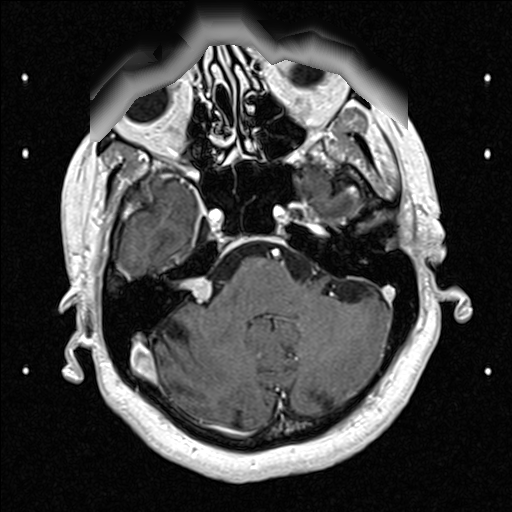
Stereotactic planning MRI (1.5 T), axial, 69-year-old woman. Standard radiological display.
Contrast-enhanced T1-weighted, slice 35 of 120 (counted upward, 1.5 mm apart).
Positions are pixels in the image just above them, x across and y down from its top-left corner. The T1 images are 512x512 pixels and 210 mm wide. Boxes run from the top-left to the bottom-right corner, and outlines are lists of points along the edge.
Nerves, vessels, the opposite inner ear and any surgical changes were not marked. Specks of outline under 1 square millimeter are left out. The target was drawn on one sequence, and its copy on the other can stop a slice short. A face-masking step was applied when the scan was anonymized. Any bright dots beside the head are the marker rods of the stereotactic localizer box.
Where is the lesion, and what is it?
On the patient's right side there is a vestibular schwannoma: box {"x1": 180, "y1": 278, "x2": 212, "y2": 301}. Longest in-plane diameter 13 mm, perpendicular width 8.8 mm. It enhances strongly and fairly evenly.
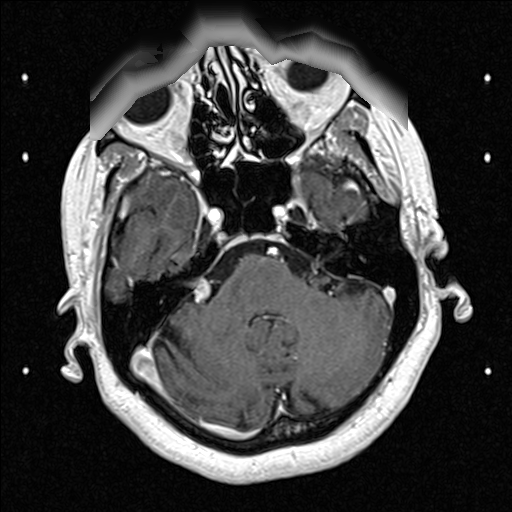
Next slice up, contrast-enhanced T1-weighted (36 of 120).
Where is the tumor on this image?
The tumor on this image: box {"x1": 191, "y1": 279, "x2": 211, "y2": 303}. Longest in-plane diameter 9.8 mm, perpendicular width 8.5 mm. It enhances and is brighter than brain.
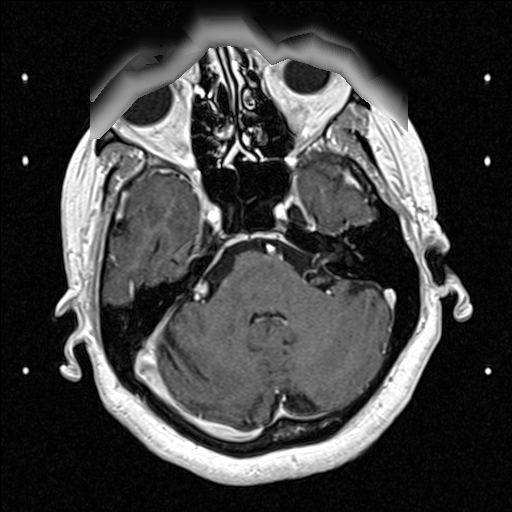
Next slice up, contrast-enhanced T1-weighted (37 of 120).
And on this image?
The tumor on this image: box {"x1": 193, "y1": 282, "x2": 208, "y2": 301}. Longest in-plane diameter 8.6 mm, perpendicular width 5.9 mm. Enhancement is heterogeneous, with some poorly enhancing parts.
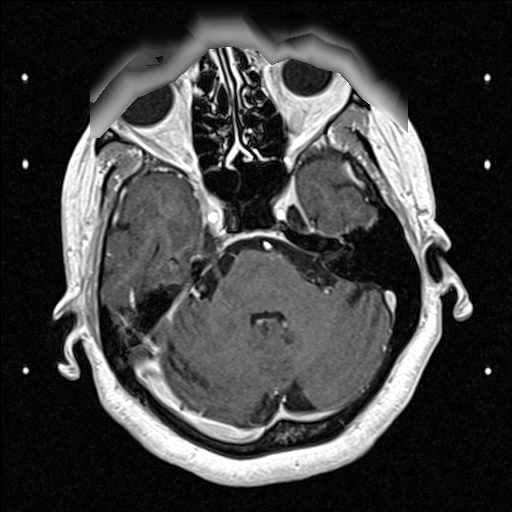
Next slice up, contrast-enhanced T1-weighted (38 of 120).
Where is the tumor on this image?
The tumor on this image: box {"x1": 191, "y1": 284, "x2": 206, "y2": 297}. Longest in-plane diameter 6.6 mm, perpendicular width 4.9 mm. This slice clips the upper edge of the tumor.
These levels pass through the upper part of the tumor, which is 10 mm tall in all.